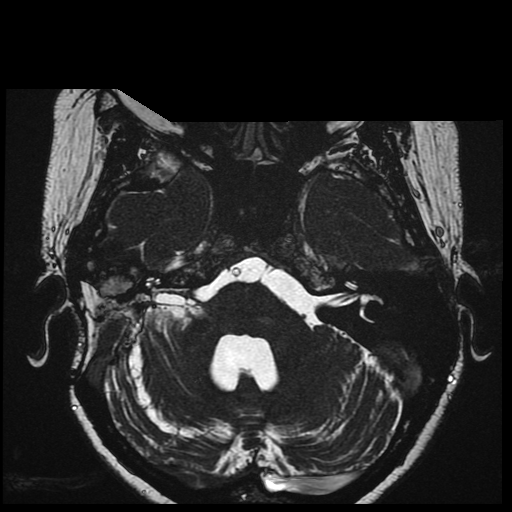
Routine clinical MRI of the inner ear region (axial, 1.5 T), female patient; right side of the patient on the left.
FIESTA image, slice 34/68 from the bottom; slice spacing 0.5 mm.
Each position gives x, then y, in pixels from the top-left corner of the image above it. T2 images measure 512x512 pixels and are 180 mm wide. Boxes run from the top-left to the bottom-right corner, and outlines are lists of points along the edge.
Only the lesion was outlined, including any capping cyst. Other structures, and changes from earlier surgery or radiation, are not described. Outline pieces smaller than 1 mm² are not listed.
There is a right-sided vestibular schwannoma (acoustic neuroma), box left=167, top=288, right=195, bottom=299. On this slice it is 9.9 mm along its longest axis and 4.2 mm across.
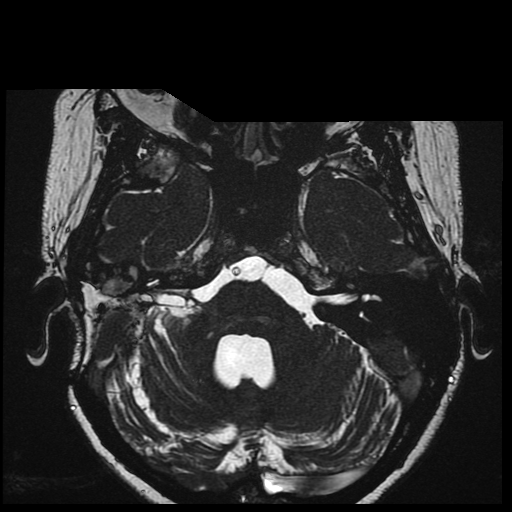
1 mm higher: slice 36/68.
The tumor on this image: box left=186, top=292, right=192, bottom=299. On this slice it is 3 mm along its longest axis and 2 mm across.
These levels pass through the upper part of the tumor, which is 10 mm tall in all.